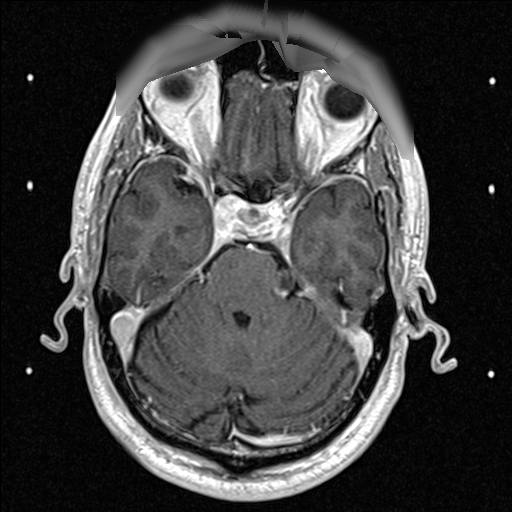
Stereotactic planning MRI (1.5 T), axial, 62-year-old male patient. Standard radiological display.
Slice 48 of 120, T1-weighted with contrast (1.5 mm spacing, numbered from below).
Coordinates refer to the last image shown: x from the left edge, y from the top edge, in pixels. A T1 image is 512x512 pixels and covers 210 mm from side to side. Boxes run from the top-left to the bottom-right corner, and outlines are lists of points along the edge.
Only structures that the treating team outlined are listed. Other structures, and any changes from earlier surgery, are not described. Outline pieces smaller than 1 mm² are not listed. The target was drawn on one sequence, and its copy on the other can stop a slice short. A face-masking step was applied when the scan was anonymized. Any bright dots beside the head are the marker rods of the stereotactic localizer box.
Vestibular schwannoma on the left, outline (285, 271), (289, 271), (292, 274), (292, 286), (289, 294), (285, 296), (280, 296), (276, 294), (274, 288), (276, 279). It measures 11 x 7.7 mm on this slice (longest diameter and the width at right angles to it). It is largely non-enhancing inside, a cystic-looking pattern.
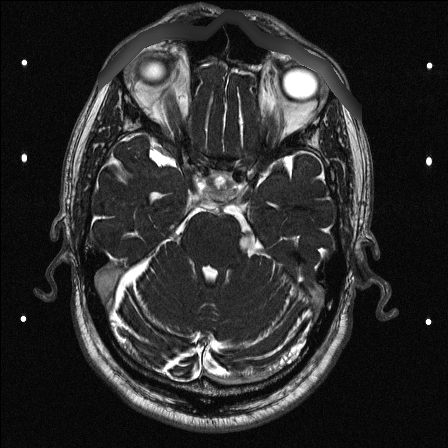
Nearly the same level, thin-slice T2-weighted CISS, slice 45/80.
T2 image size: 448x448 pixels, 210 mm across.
The tumor on this image: outline (244, 252), (240, 249), (240, 243), (243, 236), (248, 232), (252, 235), (252, 246), (249, 251). It measures 9.3 x 6.2 mm on this slice (longest diameter and the width at right angles to it).
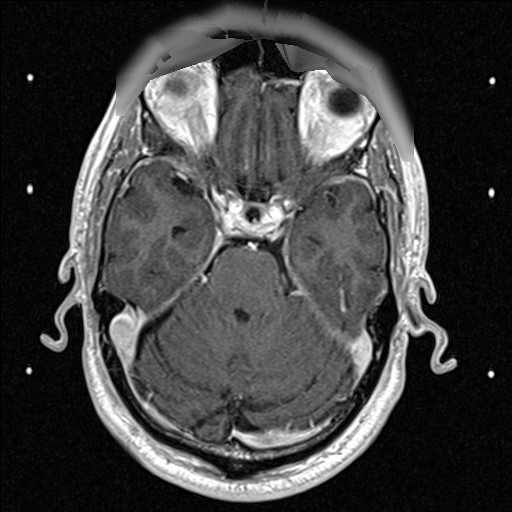
T1-weighted with contrast, one slice higher (49/120).
The tumor on this image: box [278, 273, 289, 290]. It measures 6.9 x 4.5 mm on this slice (longest diameter and the width at right angles to it). This slice clips the upper edge of the tumor.
These levels pass through the upper part of a left vestibular schwannoma that spans 20 mm from bottom to top.